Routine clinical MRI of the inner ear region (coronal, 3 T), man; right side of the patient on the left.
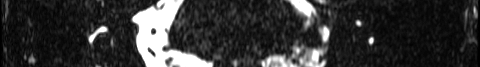
Slice 67 of 85, T2-weighted (0.3 mm spacing, numbered from anterior to posterior).
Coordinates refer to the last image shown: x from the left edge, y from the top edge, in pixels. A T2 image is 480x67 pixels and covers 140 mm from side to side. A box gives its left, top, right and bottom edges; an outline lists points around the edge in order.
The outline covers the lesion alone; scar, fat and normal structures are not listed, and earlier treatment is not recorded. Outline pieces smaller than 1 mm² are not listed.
There is a left-sided acoustic neuroma (vestibular schwannoma), 2 parts, outline (316, 23), (311, 24), (308, 30), (302, 32), (300, 36), (301, 40), (297, 42), (292, 52), (286, 56), (287, 59), (292, 57), (298, 47), (319, 47), (321, 49), (324, 47), (324, 42), (318, 37), (321, 31); box [315, 8, 337, 18].
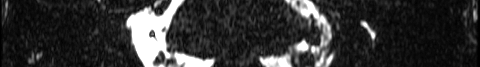
1.2 mm further back: slice 71/85.
Schwannoma, 2 parts, outline (312, 23), (311, 26), (309, 27), (309, 29), (304, 32), (303, 40), (305, 40), (311, 47), (320, 47), (319, 43), (321, 41), (322, 29), (318, 26), (317, 23); box [320, 9, 340, 18].
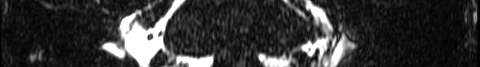
1.2 mm further back: slice 75/85.
Schwannoma, 2 parts, box [309, 23, 323, 41]; box [328, 10, 341, 18].
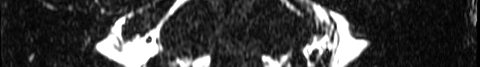
1.2 mm further back: slice 79/85.
Schwannoma, box [312, 29, 322, 33]. On this slice it is 3 mm along its longest axis and 1.6 mm across.
These levels pass through the back part of a left acoustic neuroma (vestibular schwannoma) that spans 14 mm from front to back.